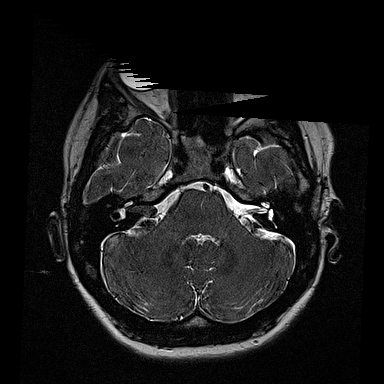
Axial 3 T MRI through the temporal bones and posterior fossa of a female patient; standard radiological display.
High-resolution T2-weighted (SPACE) image, slice 25/52 from the bottom; slice spacing 0.5 mm.
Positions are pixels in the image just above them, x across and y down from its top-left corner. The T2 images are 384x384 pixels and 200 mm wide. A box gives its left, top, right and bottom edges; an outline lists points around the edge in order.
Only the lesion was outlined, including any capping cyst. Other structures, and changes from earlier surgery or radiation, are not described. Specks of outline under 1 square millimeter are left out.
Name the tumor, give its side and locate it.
Vestibular schwannoma (acoustic neuroma) on the right, box x1=128, y1=205, x2=157, y2=217. It measures 15 x 6.5 mm on this slice (longest diameter and the width at right angles to it). Compared with the bright fluid it appears gray.
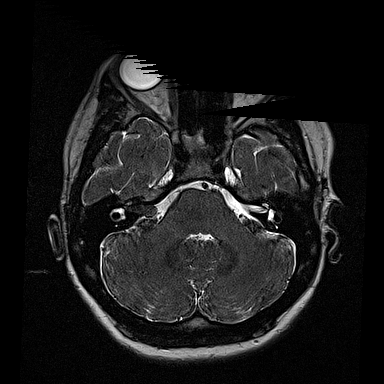
Slice 27 of 52, 1 mm higher.
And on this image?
Schwannoma, box x1=128, y1=204, x2=158, y2=218. It measures 16 x 7.2 mm on this slice (longest diameter and the width at right angles to it). Compared with the bright fluid it appears gray.
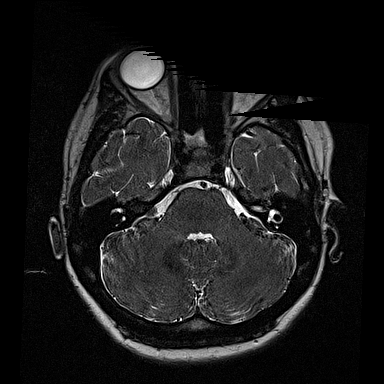
Slice 29 of 52, 1 mm higher.
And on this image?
Schwannoma, 2 parts, box x1=132, y1=205, x2=146, y2=213; box x1=145, y1=207, x2=156, y2=216. Its signal is lower than that of CSF on this sequence.
These levels pass through the upper part of the tumor, which is 5.5 mm tall in all.